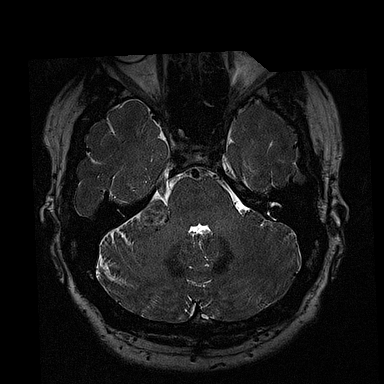
Routine clinical MRI of the inner ear region (axial, 3 T), male patient; right side of the patient on the left.
High-resolution T2-weighted (SPACE) image, slice 40/60 from the bottom; slice spacing 0.5 mm.
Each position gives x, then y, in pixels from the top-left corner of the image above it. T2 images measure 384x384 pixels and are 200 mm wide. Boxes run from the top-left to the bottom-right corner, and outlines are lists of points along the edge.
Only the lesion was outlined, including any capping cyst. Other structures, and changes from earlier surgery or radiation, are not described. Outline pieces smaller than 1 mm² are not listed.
Vestibular schwannoma on the right, box left=141, top=199, right=168, bottom=227. It measures 17 x 13 mm on this slice (longest diameter and the width at right angles to it). Its signal is lower than that of CSF on this sequence.
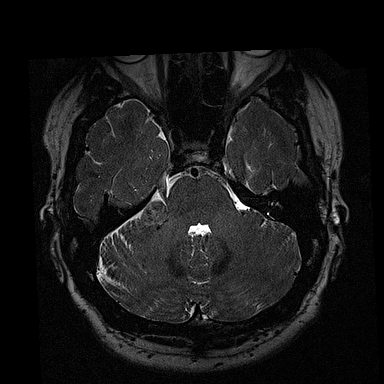
1 mm higher: slice 42/60.
The tumor on this image: box left=143, top=201, right=167, bottom=225. It measures 15 x 13 mm on this slice (longest diameter and the width at right angles to it).
These levels pass through the upper part of the tumor, which is 16 mm tall in all.